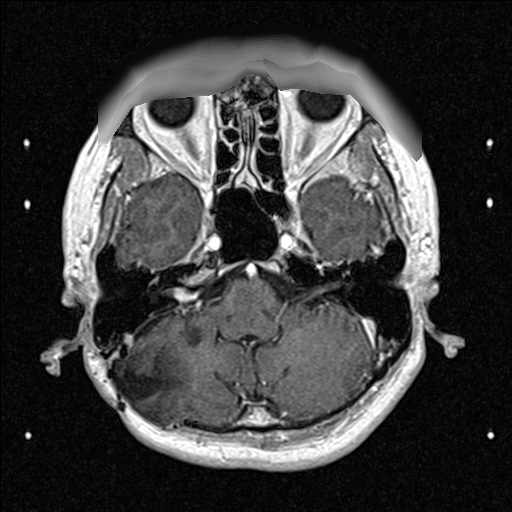
Stereotactic planning MRI (1.5 T), axial, 59-year-old woman. Standard radiological display.
Slice 35 of 120, contrast-enhanced T1-weighted (1.5 mm spacing, numbered from below).
FINDINGS:
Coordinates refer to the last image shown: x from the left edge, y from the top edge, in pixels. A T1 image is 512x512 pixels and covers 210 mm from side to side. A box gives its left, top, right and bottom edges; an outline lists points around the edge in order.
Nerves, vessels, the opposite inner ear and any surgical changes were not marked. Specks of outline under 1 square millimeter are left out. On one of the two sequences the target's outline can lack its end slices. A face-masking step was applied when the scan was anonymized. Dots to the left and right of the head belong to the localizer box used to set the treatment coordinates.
Vestibular schwannoma on the right, outline (174 296), (174 288), (185 289), (186 292), (191 294), (197 291), (199 292), (197 299), (187 303), (180 303). On this slice it is 11 mm along its longest axis and 6.8 mm across. It enhances and is brighter than brain. The tumor's outline begins on this slice and continues upward.
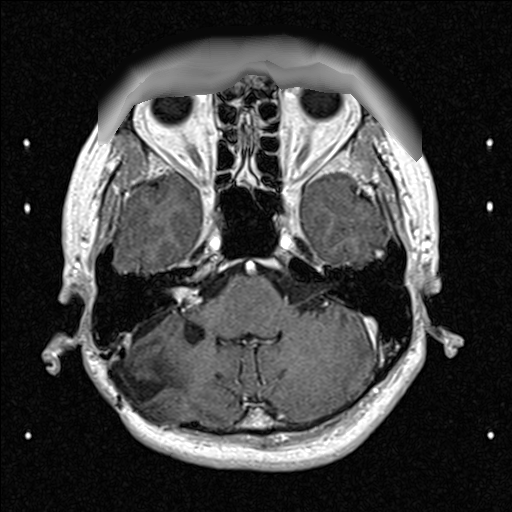
Contrast-enhanced T1-weighted, one slice higher (36/120).
Tumor: outline (169 289), (173 288), (179 287), (199 289), (197 295), (198 297), (202 298), (202 302), (197 306), (194 306), (189 309), (186 308), (185 307), (178 305), (176 299), (169 293). On this slice it is 15 mm along its longest axis and 9 mm across. Enhancement is heterogeneous, with some poorly enhancing parts.
Impression:
Right vestibular schwannoma, 15 x 9 mm at its widest on T1, 12 mm craniocaudally; volume 0.47 cm³.